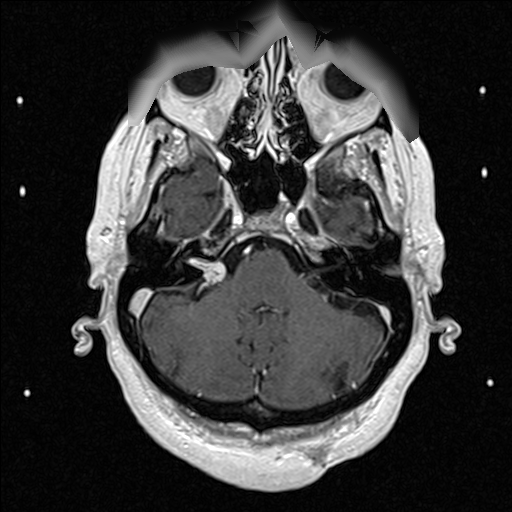
Stereotactic planning MRI (1.5 T), axial, 70-year-old female patient. Standard radiological display.
Slice 41 of 120, contrast-enhanced T1-weighted 3D gradient-echo (1.5 mm spacing, numbered from below).
Findings:
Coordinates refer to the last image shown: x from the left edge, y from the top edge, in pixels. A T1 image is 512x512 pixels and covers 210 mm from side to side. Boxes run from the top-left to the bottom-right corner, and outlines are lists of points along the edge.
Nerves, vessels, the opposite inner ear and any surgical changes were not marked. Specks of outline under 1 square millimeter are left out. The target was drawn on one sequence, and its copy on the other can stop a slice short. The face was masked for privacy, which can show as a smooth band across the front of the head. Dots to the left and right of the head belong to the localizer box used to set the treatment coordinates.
There is a right-sided vestibular schwannoma, outline [189,261], [193,259], [197,259], [214,263], [218,262], [224,263], [227,268], [227,276], [221,282], [216,283], [211,283], [204,278], [204,271], [190,264]. Longest in-plane diameter 17 mm, perpendicular width 9.7 mm. It enhances and is brighter than brain.
Summary:
Largest axial size 17 x 9.7 mm, craniocaudal extent 9 mm, volume 0.47 cm³ (from the T1 outlines on all slices).